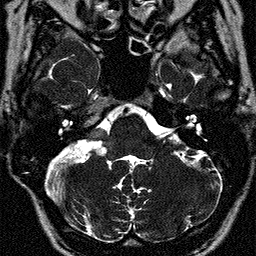
Axial 1 T MRI through the temporal bones and posterior fossa of a woman; standard radiological display.
T2-weighted image, slice 13/36 from the bottom; slice spacing 0.7 mm.
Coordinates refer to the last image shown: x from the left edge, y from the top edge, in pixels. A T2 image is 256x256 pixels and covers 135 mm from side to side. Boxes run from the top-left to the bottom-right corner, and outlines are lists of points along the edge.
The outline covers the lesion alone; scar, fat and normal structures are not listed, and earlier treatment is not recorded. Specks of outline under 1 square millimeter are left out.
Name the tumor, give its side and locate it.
Right acoustic neuroma (vestibular schwannoma): box (x1=86 y1=129 x2=113 y2=147). It measures 15 x 8.6 mm on this slice (longest diameter and the width at right angles to it). Its signal is lower than that of CSF on this sequence.
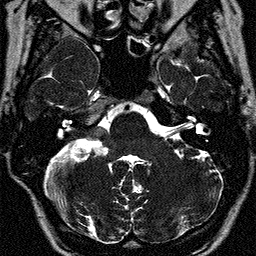
Slice 15 of 36, 1.4 mm higher.
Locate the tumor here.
Schwannoma, outline (71,131), (75,137), (79,139), (86,138), (86,140), (88,141), (100,140), (108,147), (115,148), (115,142), (111,139), (107,130), (103,127), (97,126), (93,127), (92,129), (76,128). It measures 25 x 10 mm on this slice (longest diameter and the width at right angles to it).
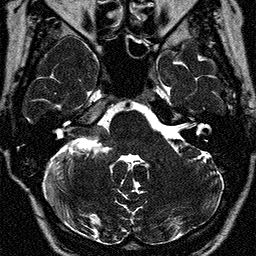
Slice 17 of 36, 1.4 mm higher.
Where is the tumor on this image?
Schwannoma, outline (70,131), (76,137), (87,137), (89,140), (97,141), (99,143), (102,143), (106,147), (113,147), (116,145), (114,140), (109,136), (106,129), (102,125), (94,125), (92,127), (86,127), (86,126), (76,127), (75,129). It measures 25 x 10 mm on this slice (longest diameter and the width at right angles to it).
These levels pass through the middle part of the tumor, which is 15 mm tall in all.